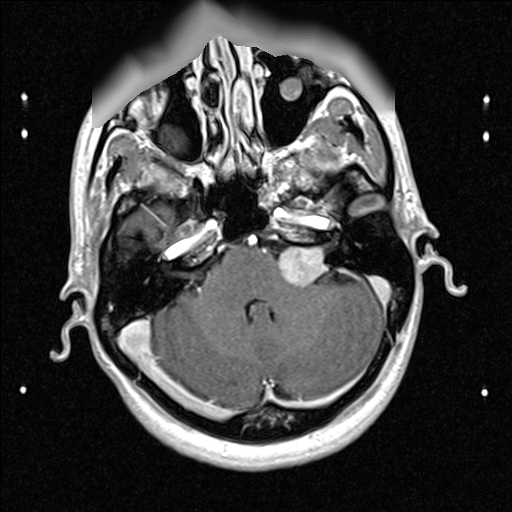
MRI through the posterior fossa, axial plane, 1.5 T. 42-year-old woman; planning study for stereotactic radiosurgery. Anterior is up and the patient's left is on the viewer's right.
Slice 37 of 120, T1-weighted with contrast (1.5 mm spacing, numbered from below).
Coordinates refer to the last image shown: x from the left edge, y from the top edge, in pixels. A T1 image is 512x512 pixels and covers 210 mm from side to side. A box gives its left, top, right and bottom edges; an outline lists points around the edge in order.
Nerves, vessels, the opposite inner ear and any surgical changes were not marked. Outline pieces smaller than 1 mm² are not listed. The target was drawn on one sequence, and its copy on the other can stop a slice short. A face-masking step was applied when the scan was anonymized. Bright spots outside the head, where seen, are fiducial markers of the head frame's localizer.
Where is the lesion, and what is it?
Left acoustic neuroma (vestibular schwannoma): box [278, 247, 325, 288]. On this slice it is 20 mm along its longest axis and 17 mm across. Enhancement is strong and mostly uniform.
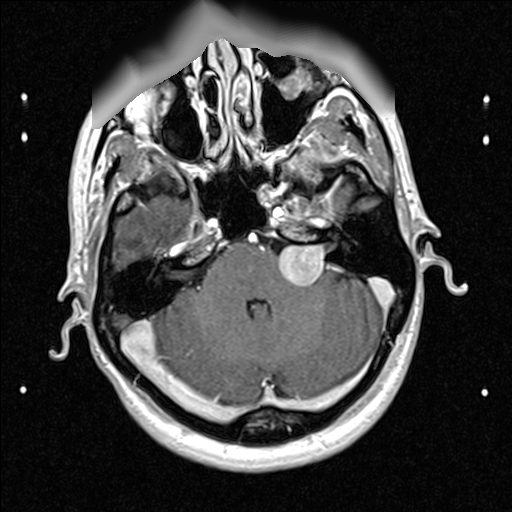
Slice 38 of 120, T1-weighted with contrast.
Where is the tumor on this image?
Tumor: box [278, 245, 325, 286]. On this slice it is 21 mm along its longest axis and 18 mm across. The lesion enhances fairly homogeneously.
Left acoustic neuroma (vestibular schwannoma), 21 x 18 mm at its widest on T1, 15 mm craniocaudally; volume 2.4 cm³.